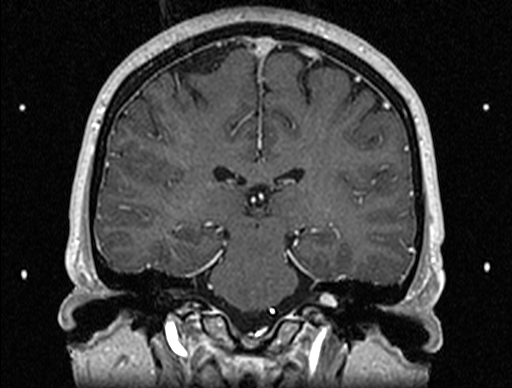
Coronal reformats of a 1.5 T MRI of the head in a 56-year-old woman, acquired in the axial plane for Gamma Knife radiosurgery planning. The head is up and the patient's right is on the left of the image.
Coronal view, contrast-enhanced T1-weighted.
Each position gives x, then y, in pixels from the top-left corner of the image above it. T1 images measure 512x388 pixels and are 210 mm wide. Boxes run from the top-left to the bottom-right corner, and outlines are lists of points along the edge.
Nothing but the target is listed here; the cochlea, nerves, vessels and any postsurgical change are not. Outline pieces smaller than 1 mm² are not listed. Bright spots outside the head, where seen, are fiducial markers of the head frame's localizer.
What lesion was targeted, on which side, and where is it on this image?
There is a left-sided vestibular schwannoma, box (x1=319 y1=292 x2=338 y2=306). Transverse 7.8 mm, craniocaudal 5.7 mm in this plane. It enhances strongly and fairly evenly.
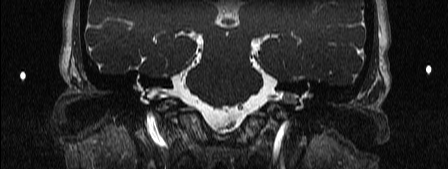
High-resolution T2-weighted (CISS), same coronal plane.
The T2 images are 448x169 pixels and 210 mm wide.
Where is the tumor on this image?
Schwannoma, box (x1=281 y1=91 x2=298 y2=104). Transverse 8 mm, craniocaudal 6.1 mm in this plane. Its signal is lower than that of CSF on this sequence.
From the outlines on all axial T1 slices, the tumor spans 8 mm from side to side, 5.1 mm from front to back and 6 mm from bottom to top; its volume is 0.11 cm³.